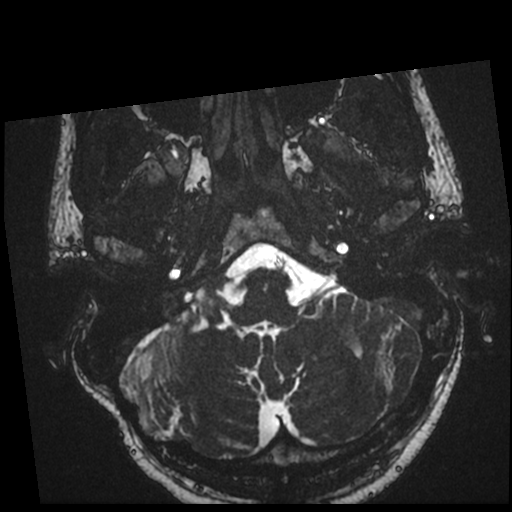
Axial 1.5 T MRI through the temporal bones and posterior fossa of a male patient; standard radiological display.
High-resolution T2-weighted (FIESTA), slice 22 of 84 (counted upward, 0.4 mm apart).
FINDINGS:
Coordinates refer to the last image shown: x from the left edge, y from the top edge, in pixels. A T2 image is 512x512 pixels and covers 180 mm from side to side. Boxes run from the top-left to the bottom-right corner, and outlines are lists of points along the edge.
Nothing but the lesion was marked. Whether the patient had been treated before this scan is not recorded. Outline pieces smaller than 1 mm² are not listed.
Right vestibular schwannoma: 4 small parts within box [192, 274, 233, 332].
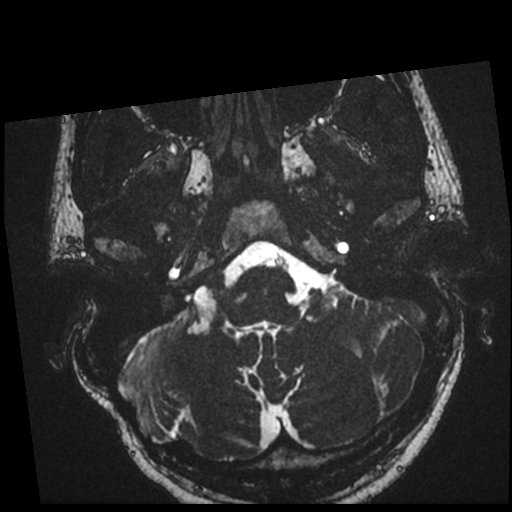
1.2 mm higher: slice 25/84.
The tumor on this image: outline (223, 273), (208, 281), (205, 287), (198, 288), (195, 292), (193, 301), (198, 308), (198, 318), (187, 327), (187, 334), (209, 335), (211, 333), (210, 324), (217, 320), (216, 297), (220, 291), (225, 290), (226, 280). On this slice it is 25 mm along its longest axis and 12 mm across.
IMPRESSION:
These levels pass through the lower part of a right vestibular schwannoma that spans 15 mm from bottom to top.